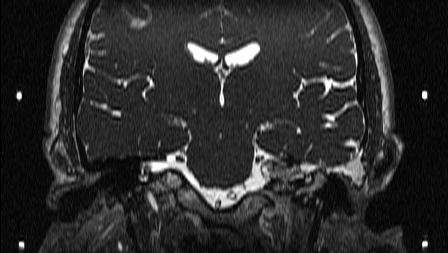
50-year-old man. Coronal views rebuilt from the axial 3D planning MRI (1.5 T), patient's right on the left.
Coronal view 1/3 (anterior first), CISS.
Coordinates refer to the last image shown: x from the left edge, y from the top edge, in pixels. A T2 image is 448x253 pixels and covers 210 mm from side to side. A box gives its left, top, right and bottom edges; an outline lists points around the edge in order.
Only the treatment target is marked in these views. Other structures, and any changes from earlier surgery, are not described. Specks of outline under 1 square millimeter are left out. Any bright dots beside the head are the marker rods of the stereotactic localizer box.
On the patient's left side there is an acoustic neuroma (vestibular schwannoma): box x1=261, y1=159, x2=295, y2=179. It measures 16 mm from side to side and 9.4 mm from top to bottom in this plane.
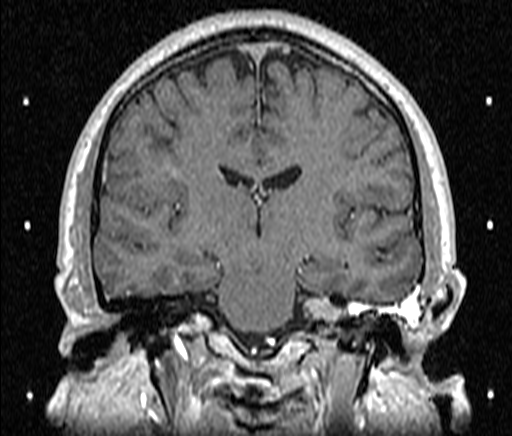
The same plane, T1-weighted with contrast.
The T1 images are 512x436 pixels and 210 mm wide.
Schwannoma, box x1=303, y1=298, x2=343, y2=321. It measures 16 mm from side to side and 9.4 mm from top to bottom in this plane. The lesion enhances.
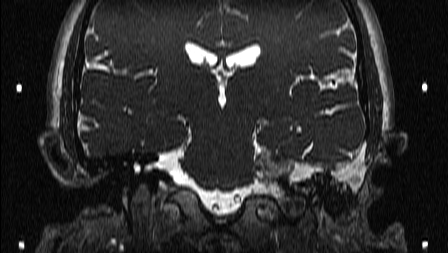
Coronal view 2/3 (anterior first), CISS.
Schwannoma, box x1=255, y1=150, x2=295, y2=182. It measures 19 mm from side to side and 15 mm from top to bottom in this plane. Compared with the bright fluid it appears gray.
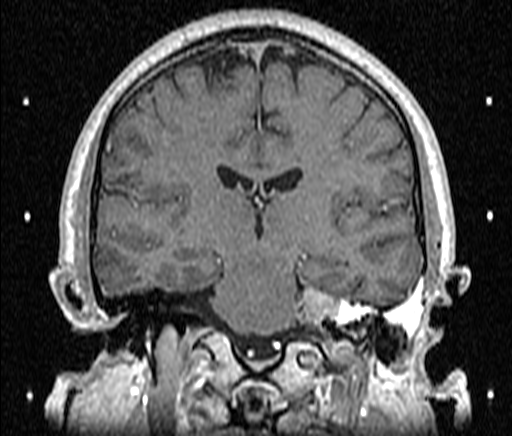
The same plane, T1-weighted with contrast.
Schwannoma, box x1=296, y1=288, x2=342, y2=324. It measures 19 mm from side to side and 15 mm from top to bottom in this plane. It enhances and is brighter than brain.
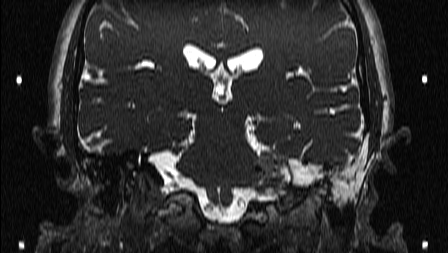
Coronal view 3/3 (anterior first), CISS.
Schwannoma, box x1=255, y1=150, x2=286, y2=182. It measures 15 mm from side to side and 15 mm from top to bottom in this plane.
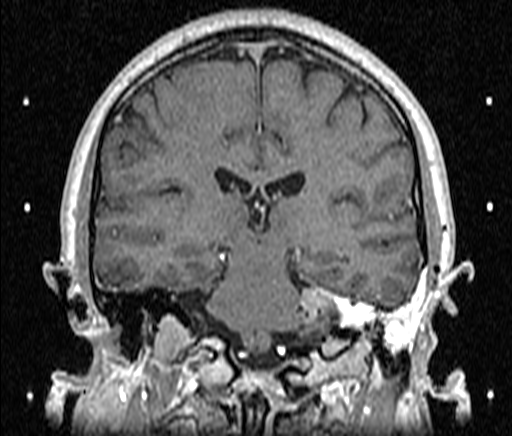
The same plane, T1-weighted with contrast.
Schwannoma, box x1=296, y1=288, x2=332, y2=324. It measures 15 mm from side to side and 15 mm from top to bottom in this plane. The lesion enhances.
From the outlines on all axial T1 slices, the tumor spans 20 mm from side to side, 15 mm from front to back and 15 mm from bottom to top; its volume is 1.8 cm³.